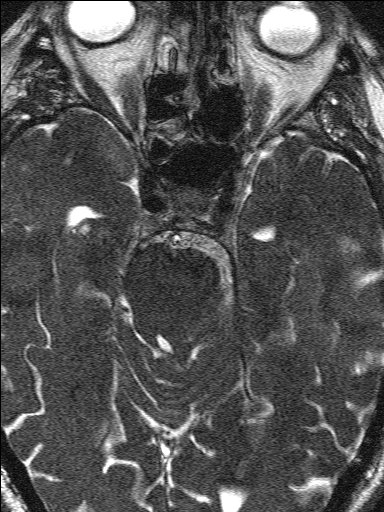
Routine MRI of the internal auditory meatuses and cerebellopontine angles, axial plane, 1.5 T, male patient. The patient's left is on the viewer's right.
High-resolution T2-weighted (CISS) image, slice 36/40 from the bottom; slice spacing 0.9 mm.
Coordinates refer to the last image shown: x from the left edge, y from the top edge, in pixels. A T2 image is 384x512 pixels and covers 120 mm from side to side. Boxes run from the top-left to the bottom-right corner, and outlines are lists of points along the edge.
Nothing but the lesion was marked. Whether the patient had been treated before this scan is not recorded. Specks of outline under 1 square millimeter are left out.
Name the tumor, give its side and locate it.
On the patient's left side there is a vestibular schwannoma (acoustic neuroma): outline (231,308), (226,306), (219,306), (191,325), (192,341), (212,342), (222,339), (222,337), (226,336), (230,331). Longest in-plane diameter 16 mm, perpendicular width 9.7 mm. Its signal is lower than that of CSF on this sequence.
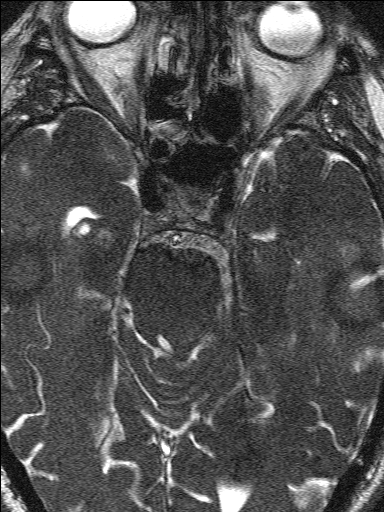
Slice 37 of 40, 0.9 mm higher.
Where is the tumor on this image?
Schwannoma, outline (213,318), (209,322), (206,323), (206,327), (208,329), (208,332), (214,342), (223,342), (226,339), (226,337), (229,335), (229,317), (216,317), (216,318). Longest in-plane diameter 9.1 mm, perpendicular width 8 mm.
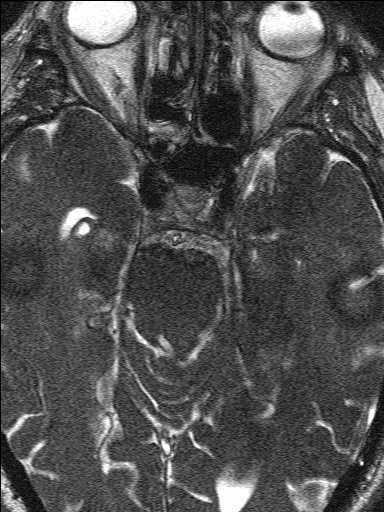
Slice 38 of 40, 0.9 mm higher.
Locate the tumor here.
Schwannoma, outline (227,322), (220,323), (214,329), (214,334), (215,334), (216,340), (219,343), (227,342), (232,336), (231,326). Longest in-plane diameter 7 mm, perpendicular width 6 mm. It is darker than the cerebrospinal fluid.
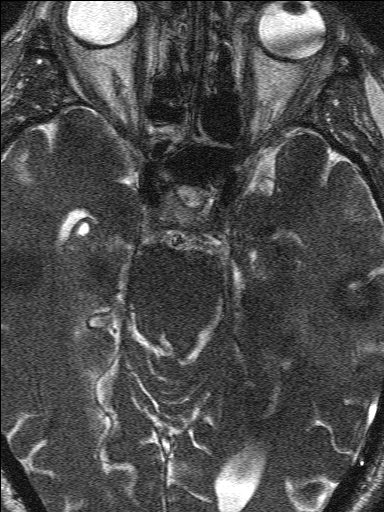
Slice 39 of 40, 0.9 mm higher.
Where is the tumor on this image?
Schwannoma, box (x1=216 y1=322 x2=232 y2=338). Longest in-plane diameter 5.7 mm, perpendicular width 5.4 mm. The tumor's outline ends on this slice.
These levels pass through the upper part of the tumor, which is 34 mm tall in all.